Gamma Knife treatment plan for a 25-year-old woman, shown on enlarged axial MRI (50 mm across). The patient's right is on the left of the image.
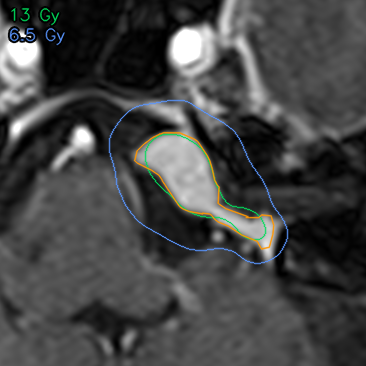
Lower level, T1-weighted with contrast.
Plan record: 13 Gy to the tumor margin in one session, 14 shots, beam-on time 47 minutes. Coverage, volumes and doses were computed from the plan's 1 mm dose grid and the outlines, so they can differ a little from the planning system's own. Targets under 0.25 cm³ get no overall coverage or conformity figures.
The orange line is the outline of the target, a left vestibular schwannoma (acoustic neuroma). The green line is the prescription isodose, 13 Gy, and the blue line is half of it, 6.5 Gy. The prescription line covers about 88% of the target on this slice.
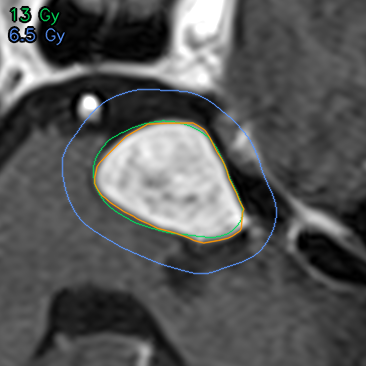
Level of the largest cross-section, T1-weighted with contrast.
The prescription line covers about 97% of the target on this slice.
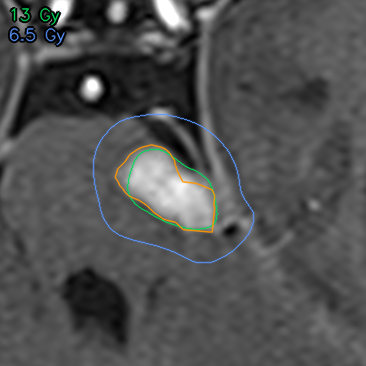
T1-weighted with contrast, upper part of the target.
The prescription line covers about 89% of the target on this slice.
Target 3.2 cm³; prescription isodose volume 3.2 cm³; coverage ~93%; selectivity ~0.92; Paddick conformity index ~0.85; gradient index ~2.9; maximum dose ~25 Gy (prescription at the 51% isodose).